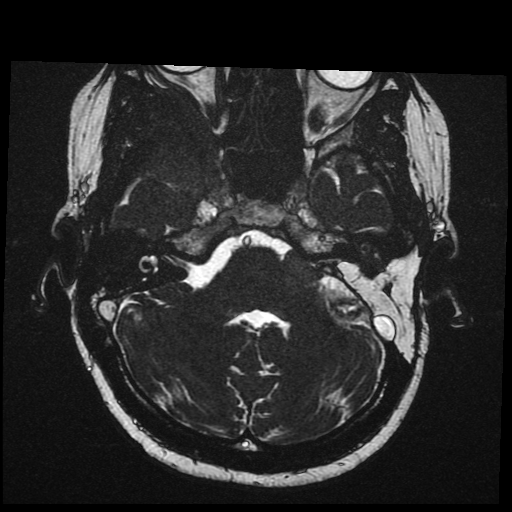
Axial 1.5 T MRI through the temporal bones and posterior fossa of a woman; standard radiological display.
Slice 35 of 64, FIESTA (0.5 mm spacing, numbered from below).
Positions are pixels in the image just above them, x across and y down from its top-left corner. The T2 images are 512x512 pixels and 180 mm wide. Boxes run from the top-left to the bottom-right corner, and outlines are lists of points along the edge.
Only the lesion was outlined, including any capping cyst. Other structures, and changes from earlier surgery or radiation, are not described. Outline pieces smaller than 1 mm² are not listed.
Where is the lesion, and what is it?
Left acoustic neuroma (vestibular schwannoma): outline [290, 250], [286, 254], [286, 260], [282, 262], [282, 269], [291, 272], [295, 276], [297, 283], [301, 287], [311, 283], [318, 284], [318, 281], [320, 280], [320, 274], [298, 254], [297, 250]. Longest in-plane diameter 15 mm, perpendicular width 9.1 mm. Compared with the bright fluid it appears gray.
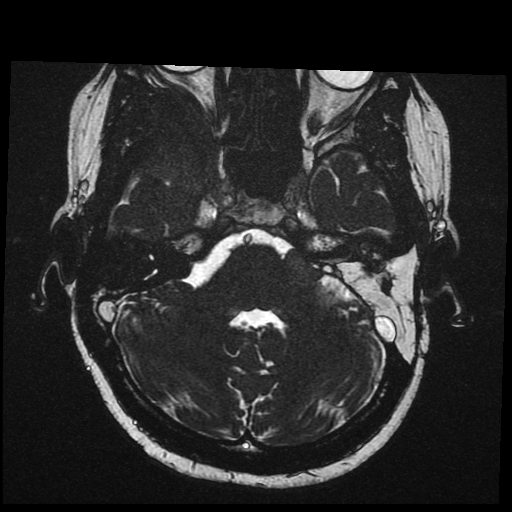
1 mm higher: slice 37/64.
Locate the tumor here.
Tumor: outline [289, 250], [285, 258], [285, 272], [293, 282], [304, 285], [312, 285], [322, 278], [322, 271], [318, 271], [311, 267], [298, 249]. Longest in-plane diameter 15 mm, perpendicular width 9.9 mm. Its signal is lower than that of CSF on this sequence.
These levels pass through the middle part of the tumor, which is 18 mm tall in all.